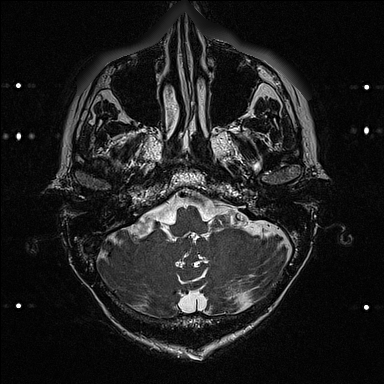
Stereotactic planning MRI (1.5 T), axial, 78-year-old female patient. Standard radiological display.
Thin-slice T2-weighted TSE image, slice 14/40 from the bottom; slice spacing 1.5 mm.
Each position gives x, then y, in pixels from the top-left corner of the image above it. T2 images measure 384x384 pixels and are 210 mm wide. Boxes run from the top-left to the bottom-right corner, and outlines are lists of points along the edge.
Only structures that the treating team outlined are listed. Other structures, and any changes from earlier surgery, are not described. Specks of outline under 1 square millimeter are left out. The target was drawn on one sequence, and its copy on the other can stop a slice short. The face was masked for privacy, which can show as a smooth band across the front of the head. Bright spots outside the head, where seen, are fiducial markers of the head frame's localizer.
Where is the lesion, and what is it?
Right vestibular schwannoma (acoustic neuroma): outline [152,215], [154,220], [154,224], [151,232], [146,235], [141,237], [134,236], [131,232], [131,229], [140,217], [147,214]. It measures 15 x 9.8 mm on this slice (longest diameter and the width at right angles to it).
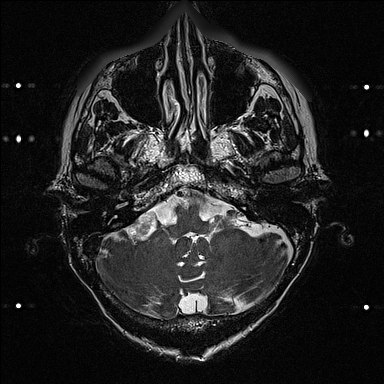
Next slice up, thin-slice T2-weighted TSE (15 of 40).
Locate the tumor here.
Tumor: outline [154,214], [156,218], [156,226], [154,231], [151,234], [143,239], [135,239], [131,235], [129,232], [129,229], [139,216], [143,213], [149,212]. It measures 17 x 12 mm on this slice (longest diameter and the width at right angles to it).
These levels pass through the lower part of a right vestibular schwannoma (acoustic neuroma) that spans 24 mm from bottom to top.